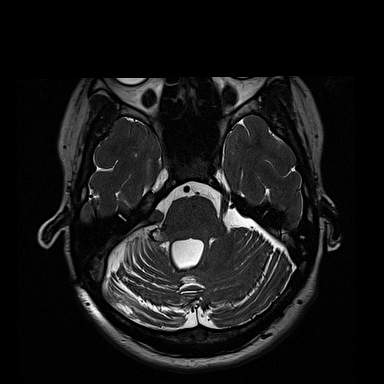
Axial 3 T MRI through the temporal bones and posterior fossa of a female patient; standard radiological display.
Slice 42 of 60, heavily T2-weighted (0.5 mm spacing, numbered from below).
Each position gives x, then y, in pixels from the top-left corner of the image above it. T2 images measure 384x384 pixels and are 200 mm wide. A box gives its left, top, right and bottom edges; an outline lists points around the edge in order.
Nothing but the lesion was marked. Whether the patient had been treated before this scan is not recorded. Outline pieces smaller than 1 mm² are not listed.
On the patient's right side there is a vestibular schwannoma: outline [164, 214], [160, 210], [155, 211], [149, 216], [147, 221], [145, 221], [143, 224], [158, 224], [158, 223], [162, 222], [162, 220], [164, 218]. On this slice it is 12 mm along its longest axis and 6.7 mm across. Its signal is lower than that of CSF on this sequence.
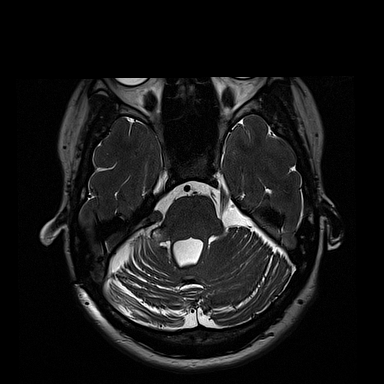
Slice 44 of 60.
Tumor: outline [161, 212], [160, 211], [155, 211], [153, 214], [151, 214], [149, 216], [149, 218], [147, 218], [145, 220], [145, 222], [142, 225], [145, 227], [148, 227], [151, 224], [155, 224], [155, 223], [162, 220]. On this slice it is 12 mm along its longest axis and 6 mm across.
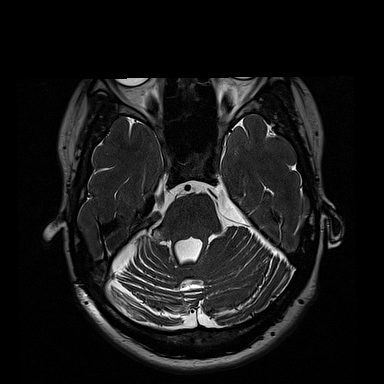
Slice 46 of 60.
Tumor: outline [160, 212], [154, 212], [154, 214], [151, 215], [151, 218], [145, 220], [142, 223], [142, 227], [144, 227], [145, 229], [148, 229], [149, 226], [151, 226], [152, 224], [156, 223], [159, 219], [161, 219]. On this slice it is 12 mm along its longest axis and 5 mm across. Its signal is lower than that of CSF on this sequence.
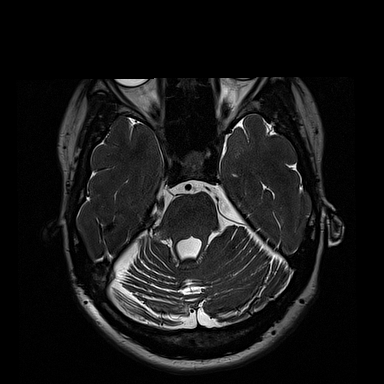
Slice 48 of 60.
Tumor: box left=146, top=214, right=157, bottom=229. On this slice it is 9.3 mm along its longest axis and 3.8 mm across.
These levels pass through the upper part of a right vestibular schwannoma that spans 20 mm from bottom to top.